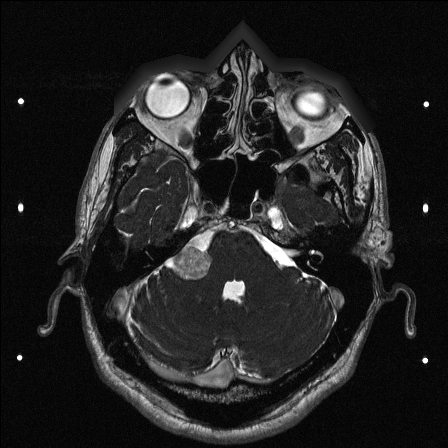
Axial MRI of the head at 1.5 T in a 54-year-old male patient, acquired for Gamma Knife radiosurgery planning. The patient's right is on the left of the image.
High-resolution T2-weighted (CISS), slice 30 of 80 (counted upward, 1.5 mm apart).
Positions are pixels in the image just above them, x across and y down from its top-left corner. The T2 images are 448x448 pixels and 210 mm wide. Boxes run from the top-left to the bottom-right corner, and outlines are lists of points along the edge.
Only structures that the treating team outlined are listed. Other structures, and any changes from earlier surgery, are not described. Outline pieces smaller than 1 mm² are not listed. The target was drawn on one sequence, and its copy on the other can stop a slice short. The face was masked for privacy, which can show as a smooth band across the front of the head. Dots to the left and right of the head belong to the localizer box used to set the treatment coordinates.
Acoustic neuroma (vestibular schwannoma) on the right, box left=173, top=246, right=211, bottom=280. Longest in-plane diameter 18 mm, perpendicular width 17 mm. It is darker than the cerebrospinal fluid.
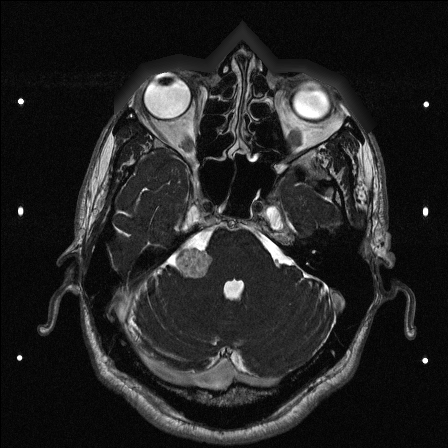
High-resolution T2-weighted (CISS), one slice higher (31/80).
The tumor on this image: box left=176, top=248, right=212, bottom=278. Longest in-plane diameter 17 mm, perpendicular width 15 mm. Compared with the bright fluid it appears gray.
These levels pass through the upper part of the tumor, which is 20 mm tall in all.